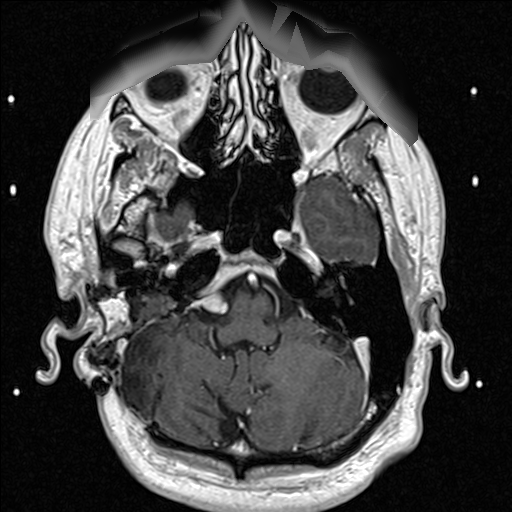
43-year-old man. Axial 1.5 T MRI through the skull base and posterior fossa, done to plan Gamma Knife treatment; right side of the patient on the left.
Slice 53 of 120, post-gadolinium T1-weighted (1.5 mm spacing, numbered from below).
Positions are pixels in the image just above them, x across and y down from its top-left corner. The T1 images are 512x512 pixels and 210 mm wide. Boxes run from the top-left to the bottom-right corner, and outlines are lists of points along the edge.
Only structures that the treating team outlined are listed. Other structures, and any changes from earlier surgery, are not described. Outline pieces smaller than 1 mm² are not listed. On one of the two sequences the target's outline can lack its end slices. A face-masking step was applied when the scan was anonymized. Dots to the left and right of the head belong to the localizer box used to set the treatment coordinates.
There is a right-sided acoustic neuroma (vestibular schwannoma), outline (195, 304), (197, 301), (217, 294), (219, 295), (223, 302), (227, 303), (228, 307), (227, 311), (223, 314), (212, 312), (204, 307). It measures 14 x 8 mm on this slice (longest diameter and the width at right angles to it). It enhances strongly and fairly evenly.
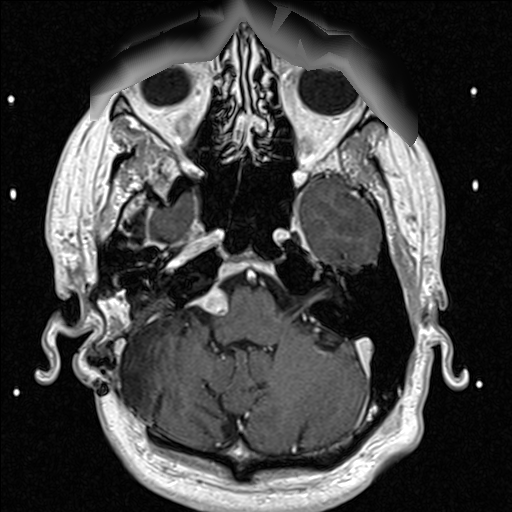
Post-gadolinium T1-weighted, one slice higher (54/120).
The tumor on this image: outline (195, 302), (210, 294), (215, 288), (220, 289), (225, 294), (228, 303), (227, 312), (224, 316), (212, 314), (195, 304). It measures 14 x 11 mm on this slice (longest diameter and the width at right angles to it). It enhances and is brighter than brain.
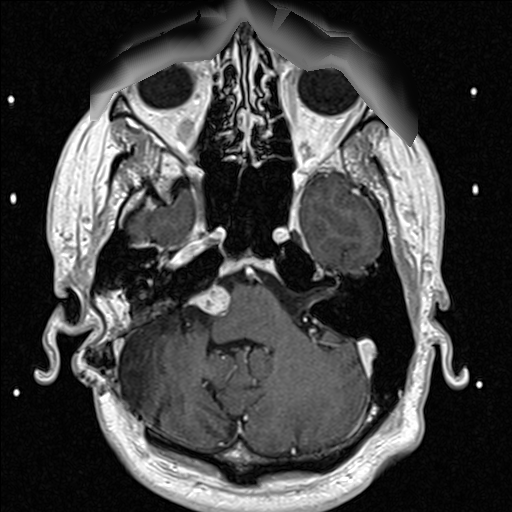
Post-gadolinium T1-weighted, one slice higher (55/120).
The tumor on this image: outline (191, 302), (191, 300), (196, 296), (206, 292), (213, 286), (222, 287), (231, 297), (227, 310), (216, 315), (205, 312). It measures 16 x 12 mm on this slice (longest diameter and the width at right angles to it). The lesion enhances.
These levels pass through the lower part of the tumor, which is 24 mm tall in all.